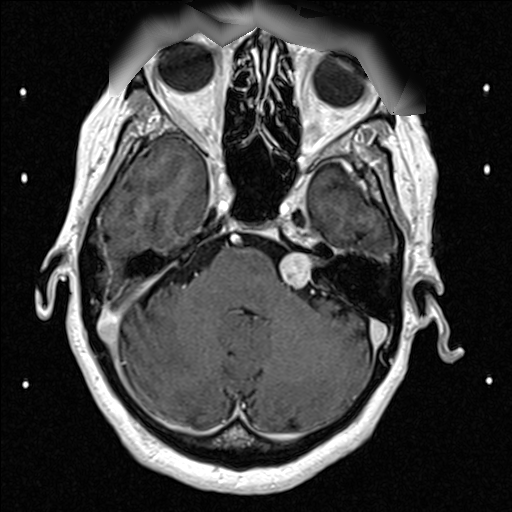
73-year-old woman. Axial 1.5 T MRI through the skull base and posterior fossa, done to plan Gamma Knife treatment; right side of the patient on the left.
Slice 39 of 120, contrast-enhanced T1-weighted (1.5 mm spacing, numbered from below).
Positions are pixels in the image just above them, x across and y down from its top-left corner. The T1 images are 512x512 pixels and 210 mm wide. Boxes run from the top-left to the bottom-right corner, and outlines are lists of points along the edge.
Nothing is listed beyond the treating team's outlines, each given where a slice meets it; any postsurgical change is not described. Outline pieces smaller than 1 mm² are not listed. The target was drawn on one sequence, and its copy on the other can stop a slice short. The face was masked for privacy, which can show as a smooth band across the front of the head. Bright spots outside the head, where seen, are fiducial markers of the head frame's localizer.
Vestibular schwannoma (acoustic neuroma) on the left, box (x1=279 y1=252 x2=319 y2=290). On this slice it is 17 mm along its longest axis and 15 mm across. It is bright after contrast.
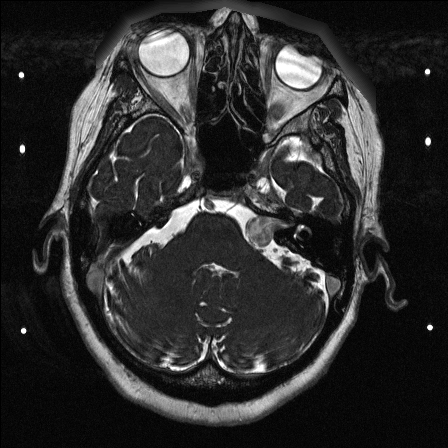
The matching thin-slice T2-weighted CISS slice (29 of 80).
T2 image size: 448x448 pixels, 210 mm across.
Schwannoma, box (x1=246 y1=216 x2=283 y2=248). On this slice it is 17 mm along its longest axis and 15 mm across. It is darker than the cerebrospinal fluid.
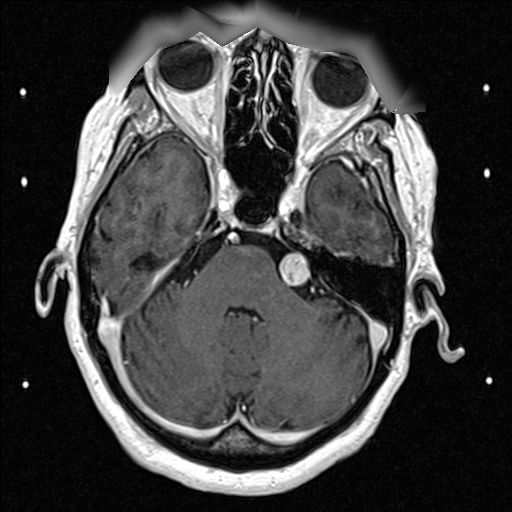
Next slice up, contrast-enhanced T1-weighted (40 of 120).
Schwannoma, box (x1=279 y1=252 x2=310 y2=286). On this slice it is 14 mm along its longest axis and 13 mm across. The lesion enhances.
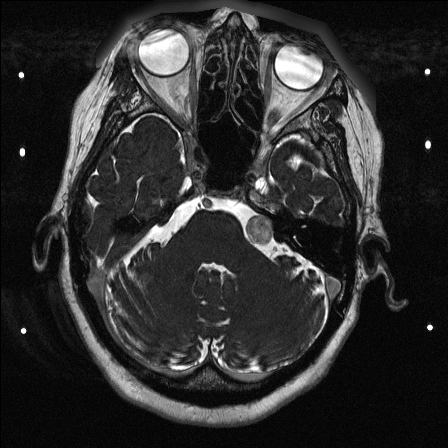
The matching thin-slice T2-weighted CISS slice (30 of 80).
Schwannoma, box (x1=246 y1=215 x2=275 y2=246). On this slice it is 15 mm along its longest axis and 14 mm across.
These levels pass through the middle part of a left vestibular schwannoma (acoustic neuroma) that spans 14 mm from bottom to top.